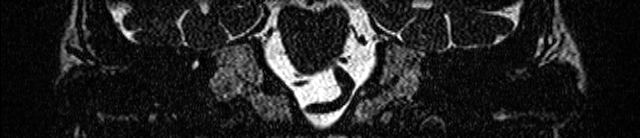
Coronal MRI of the internal auditory canals at 1.5 T in a male patient, from routine clinical care. The patient's right is on the left of the image. The slices were reformatted from a 3D acquisition.
T2-weighted, slice 22 of 100 (counted from the front, 0.4 mm apart).
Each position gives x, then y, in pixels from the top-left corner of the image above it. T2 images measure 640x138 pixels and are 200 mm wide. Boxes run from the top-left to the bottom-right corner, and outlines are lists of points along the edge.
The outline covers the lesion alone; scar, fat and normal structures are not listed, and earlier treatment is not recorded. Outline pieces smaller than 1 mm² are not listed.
Vestibular schwannoma (acoustic neuroma) on the left, box {"left": 363, "top": 69, "right": 376, "bottom": 77}. It measures 4.2 x 2.6 mm on this slice (longest diameter and the width at right angles to it).
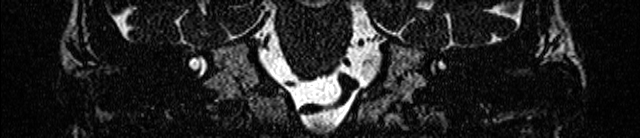
Slice 25 of 100, 1.2 mm further back.
The tumor on this image: box {"left": 359, "top": 58, "right": 383, "bottom": 80}. It measures 8.6 x 6.7 mm on this slice (longest diameter and the width at right angles to it).
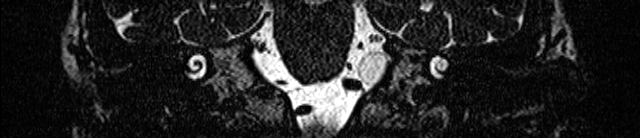
Slice 28 of 100, 1.2 mm further back.
The tumor on this image: box {"left": 356, "top": 52, "right": 391, "bottom": 89}. It measures 13 x 10 mm on this slice (longest diameter and the width at right angles to it).
These levels pass through the front part of a left vestibular schwannoma (acoustic neuroma) that spans 29 mm from front to back.